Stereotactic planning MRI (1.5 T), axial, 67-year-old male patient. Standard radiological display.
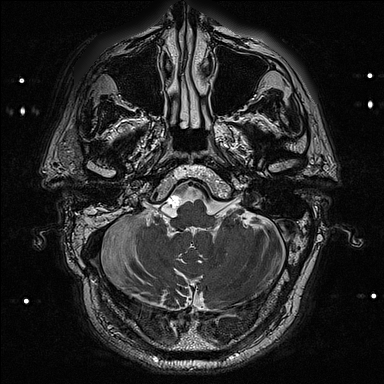
Slice 9 of 40, thin-slice T2-weighted TSE (1.5 mm spacing, numbered from below).
Findings:
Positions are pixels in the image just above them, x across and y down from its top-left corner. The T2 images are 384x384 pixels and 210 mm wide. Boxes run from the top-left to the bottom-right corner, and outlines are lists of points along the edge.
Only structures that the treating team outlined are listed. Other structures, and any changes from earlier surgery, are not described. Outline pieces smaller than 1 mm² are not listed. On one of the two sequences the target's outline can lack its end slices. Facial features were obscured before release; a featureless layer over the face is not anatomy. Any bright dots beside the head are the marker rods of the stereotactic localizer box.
On the patient's right side there is a vestibular schwannoma: box [167, 195, 181, 208]. Longest in-plane diameter 8.7 mm, perpendicular width 6.5 mm.
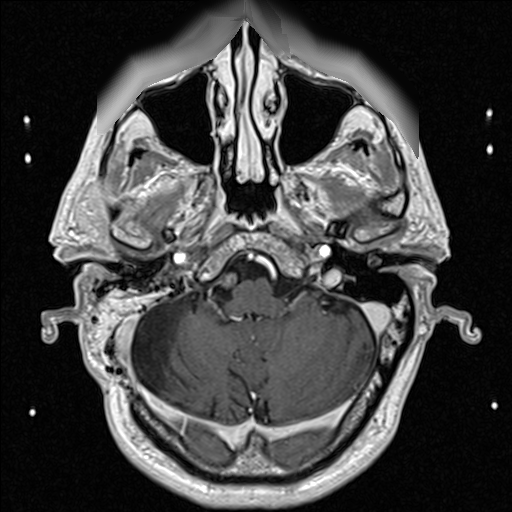
The matching T1-weighted with contrast slice (30 of 120).
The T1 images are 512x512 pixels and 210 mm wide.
Schwannoma, box [222, 273, 237, 287]. Longest in-plane diameter 7.1 mm, perpendicular width 4.8 mm. It is bright after contrast. The tumor's outline begins on this slice and continues upward.
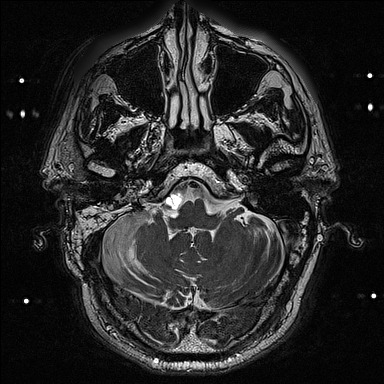
Next slice up, thin-slice T2-weighted TSE (10 of 40).
Schwannoma, box [161, 191, 183, 211]. Longest in-plane diameter 14 mm, perpendicular width 9.1 mm.
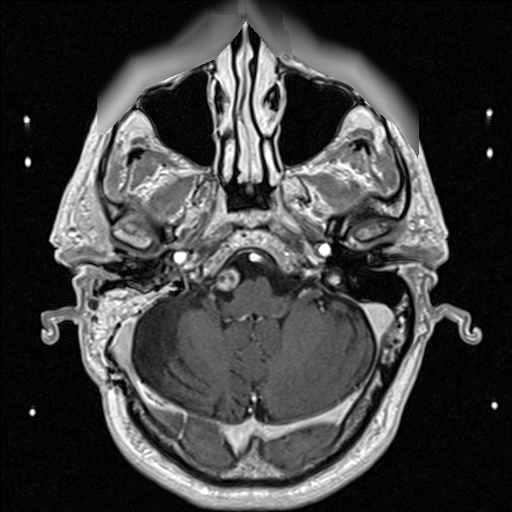
The matching T1-weighted with contrast slice (31 of 120).
Schwannoma, box [216, 269, 239, 290]. Longest in-plane diameter 10 mm, perpendicular width 8.3 mm. The enhancement is patchy, and part of the lesion stays darker.
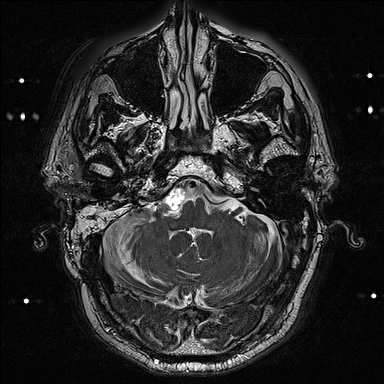
Next slice up, thin-slice T2-weighted TSE (11 of 40).
Schwannoma, box [157, 188, 186, 214]. Longest in-plane diameter 18 mm, perpendicular width 11 mm.
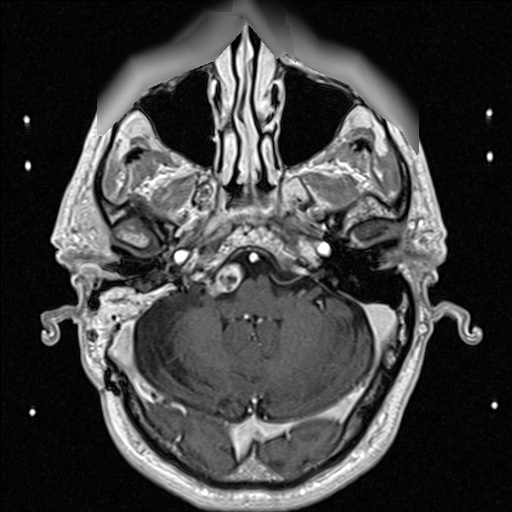
The matching T1-weighted with contrast slice (32 of 120).
Schwannoma, box [207, 264, 242, 296]. Longest in-plane diameter 17 mm, perpendicular width 9.9 mm. The enhancement is patchy, and part of the lesion stays darker.
IMPRESSION:
These levels pass through the lower part of a right vestibular schwannoma that spans 24 mm from bottom to top.